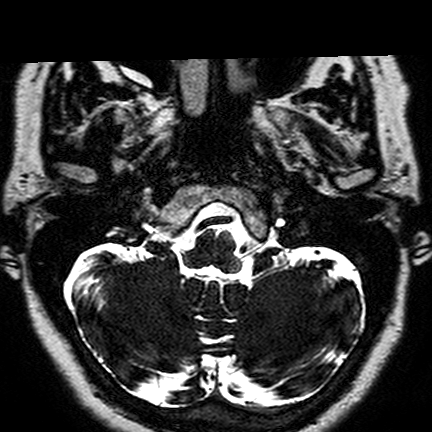
Axial MRI of the internal auditory canals at 1.5 T in a woman, from routine clinical care. The patient's right is on the left of the image.
High-resolution T2-weighted (DRIVE) image, slice 25/72 from the bottom; slice spacing 0.6 mm.
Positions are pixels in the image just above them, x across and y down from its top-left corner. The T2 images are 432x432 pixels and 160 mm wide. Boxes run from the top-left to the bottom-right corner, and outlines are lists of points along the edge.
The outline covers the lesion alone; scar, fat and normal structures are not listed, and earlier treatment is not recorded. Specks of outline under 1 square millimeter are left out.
Right acoustic neuroma (vestibular schwannoma): box left=131, top=208, right=144, bottom=220. On this slice it is 5.5 mm along its longest axis and 5.3 mm across. This slice clips the lower edge of the tumor.
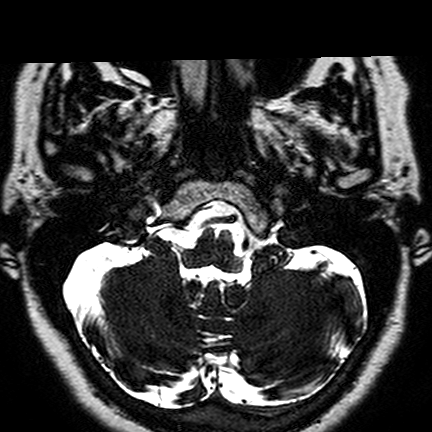
Slice 27 of 72, 1.2 mm higher.
Schwannoma, box left=121, top=200, right=155, bottom=238. On this slice it is 15 mm along its longest axis and 11 mm across. Its signal is lower than that of CSF on this sequence.
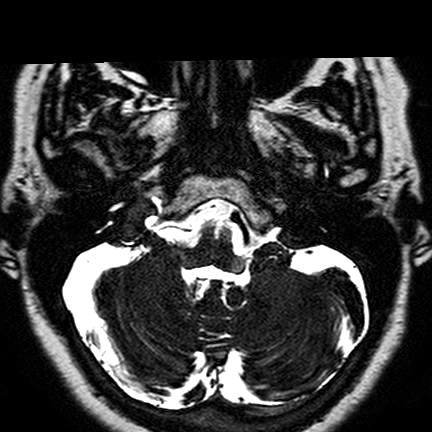
Slice 29 of 72, 1.2 mm higher.
Schwannoma, box left=123, top=198, right=156, bottom=240. On this slice it is 17 mm along its longest axis and 10 mm across. It is darker than the cerebrospinal fluid.
These levels pass through the lower part of a right acoustic neuroma (vestibular schwannoma) that spans 15 mm from bottom to top.